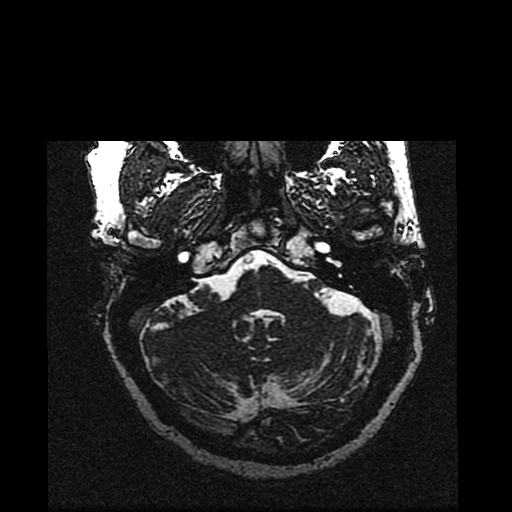
Axial MRI of the internal auditory canals at 1.5 T in a woman, from routine clinical care. The patient's right is on the left of the image. The plane is angled, so extents across slices are measured along the stack.
High-resolution T2-weighted (FIESTA), slice 46 of 116 (counted upward, 0.4 mm apart).
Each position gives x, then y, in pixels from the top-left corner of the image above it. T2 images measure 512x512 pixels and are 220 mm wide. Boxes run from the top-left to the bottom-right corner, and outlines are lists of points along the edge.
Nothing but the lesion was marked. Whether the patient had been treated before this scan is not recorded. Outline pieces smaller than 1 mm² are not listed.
There is a right-sided vestibular schwannoma (acoustic neuroma), box x1=203, y1=283, x2=210, y2=293. It measures 4.7 x 3.4 mm on this slice (longest diameter and the width at right angles to it). This slice clips the lower edge of the tumor.
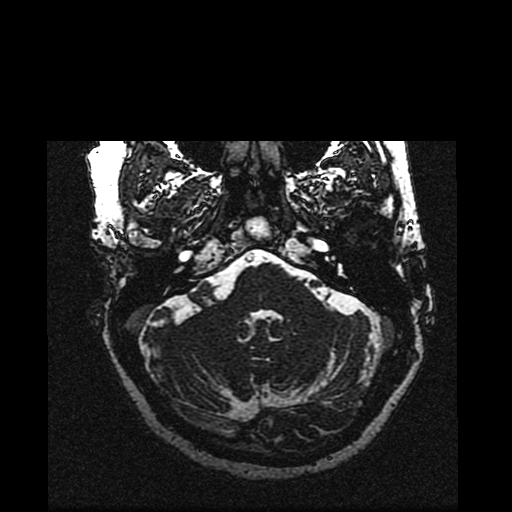
Slice 49 of 116, 1.2 mm higher.
The tumor on this image: outline (x=205, y=281), (x=199, y=287), (x=199, y=291), (x=204, y=296), (x=208, y=296), (x=209, y=298), (x=213, y=299), (x=214, y=295), (x=212, y=293), (x=212, y=288), (x=208, y=286), (x=208, y=282). It measures 8.4 x 5.6 mm on this slice (longest diameter and the width at right angles to it).
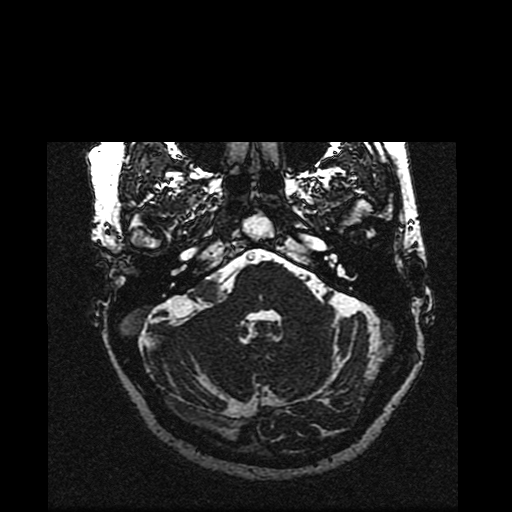
Slice 52 of 116, 1.2 mm higher.
The tumor on this image: outline (x=220, y=271), (x=213, y=272), (x=212, y=277), (x=210, y=279), (x=201, y=280), (x=194, y=286), (x=194, y=293), (x=198, y=298), (x=202, y=298), (x=203, y=301), (x=209, y=301), (x=213, y=304), (x=218, y=304), (x=226, y=298), (x=226, y=293), (x=223, y=290), (x=219, y=289), (x=219, y=277), (x=221, y=276). It measures 15 x 14 mm on this slice (longest diameter and the width at right angles to it). It is darker than the cerebrospinal fluid.
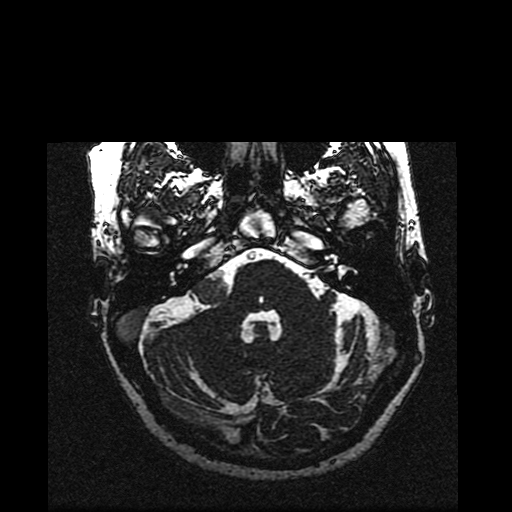
Slice 55 of 116, 1.2 mm higher.
The tumor on this image: outline (x=221, y=268), (x=216, y=268), (x=214, y=271), (x=210, y=272), (x=202, y=281), (x=192, y=287), (x=192, y=292), (x=195, y=295), (x=199, y=295), (x=199, y=301), (x=204, y=305), (x=214, y=305), (x=219, y=302), (x=223, y=302), (x=227, y=298), (x=228, y=284), (x=223, y=279), (x=224, y=271). It measures 17 x 16 mm on this slice (longest diameter and the width at right angles to it).
These levels pass through the lower part of the tumor, which is 22 mm tall in all.